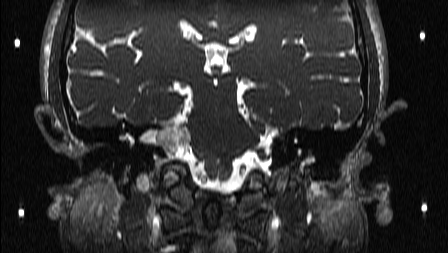
32-year-old man. Coronal views rebuilt from the axial 3D planning MRI (1.5 T), patient's right on the left.
Heavily T2-weighted 3D CISS, coronal plane 1 of 3, front to back.
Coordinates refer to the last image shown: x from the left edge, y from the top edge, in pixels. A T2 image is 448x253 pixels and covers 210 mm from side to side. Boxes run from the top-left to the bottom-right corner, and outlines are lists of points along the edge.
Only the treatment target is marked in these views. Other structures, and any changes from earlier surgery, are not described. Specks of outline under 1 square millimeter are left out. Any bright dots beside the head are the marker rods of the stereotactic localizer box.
Acoustic neuroma (vestibular schwannoma) on the right, box x1=156, y1=124, x2=191, y2=158. It measures 16 mm from side to side and 16 mm from top to bottom in this plane.
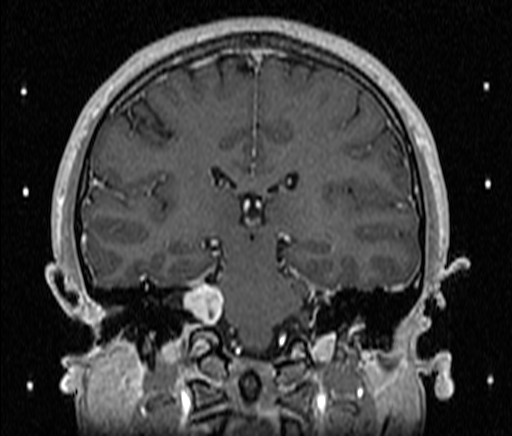
Contrast-enhanced T1-weighted, same coronal plane.
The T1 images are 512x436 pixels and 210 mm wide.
Schwannoma, box x1=184, y1=285, x2=224, y2=324. It measures 16 mm from side to side and 16 mm from top to bottom in this plane. The lesion enhances.
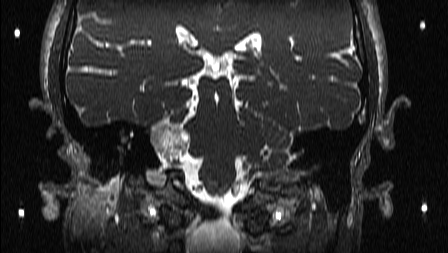
Heavily T2-weighted 3D CISS, coronal plane 2 of 3, front to back.
Schwannoma, box x1=151, y1=123, x2=191, y2=158. It measures 19 mm from side to side and 16 mm from top to bottom in this plane.
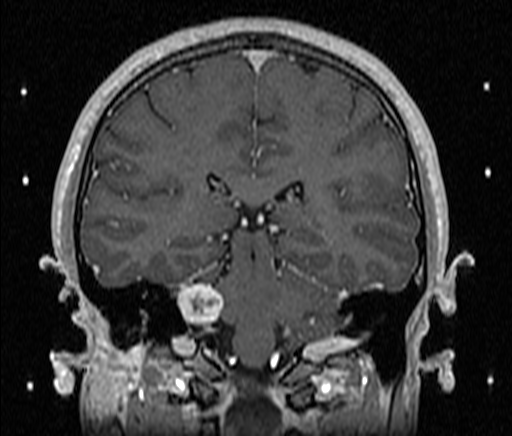
Contrast-enhanced T1-weighted, same coronal plane.
Schwannoma, box x1=178, y1=284, x2=224, y2=324. It measures 19 mm from side to side and 16 mm from top to bottom in this plane. Enhancement is heterogeneous, with some poorly enhancing parts.
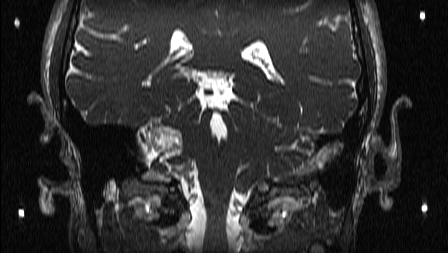
Heavily T2-weighted 3D CISS, coronal plane 3 of 3, front to back.
Schwannoma, box x1=150, y1=127, x2=182, y2=155. It measures 15 mm from side to side and 13 mm from top to bottom in this plane.
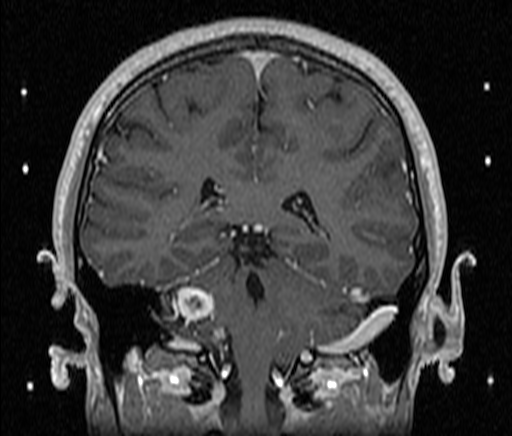
Contrast-enhanced T1-weighted, same coronal plane.
Schwannoma, box x1=177, y1=288, x2=214, y2=320. It measures 15 mm from side to side and 13 mm from top to bottom in this plane.
From the outlines on all axial T1 slices, the tumor spans 20 mm from side to side, 20 mm from front to back and 16 mm from bottom to top; its volume is 3.1 cm³.